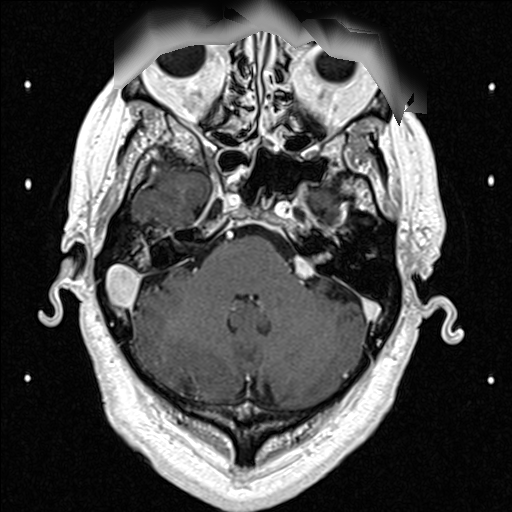
Axial MRI of the head at 1.5 T in a 69-year-old male patient, acquired for Gamma Knife radiosurgery planning. The patient's right is on the left of the image.
Slice 36 of 120, post-gadolinium T1-weighted (1.5 mm spacing, numbered from below).
Findings:
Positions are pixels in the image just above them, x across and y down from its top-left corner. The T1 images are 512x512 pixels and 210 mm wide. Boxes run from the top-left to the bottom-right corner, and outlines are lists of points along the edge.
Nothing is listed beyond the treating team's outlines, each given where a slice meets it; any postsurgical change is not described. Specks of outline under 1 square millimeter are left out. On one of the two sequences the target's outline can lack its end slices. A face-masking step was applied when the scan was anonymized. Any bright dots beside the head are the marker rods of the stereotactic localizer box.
Vestibular schwannoma on the left, 2 parts, box [294, 255, 315, 279]; box [314, 252, 331, 263]. It is bright after contrast.
Cochlea on the left, box [323, 243, 336, 252].
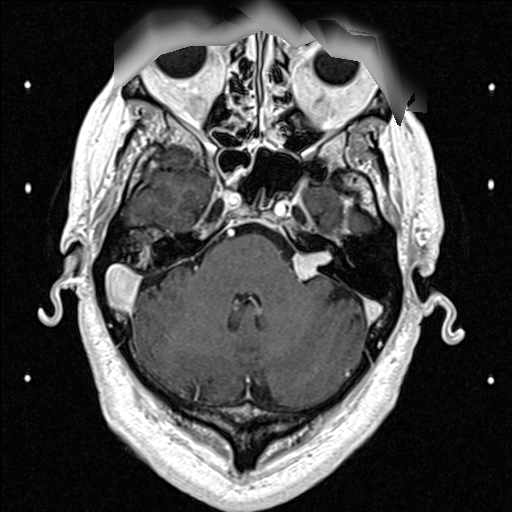
Post-gadolinium T1-weighted, one slice higher (37/120).
Tumor: box [292, 251, 332, 281]. On this slice it is 17 mm along its longest axis and 12 mm across. The lesion enhances fairly homogeneously.
Cochlea on the left, box [323, 243, 335, 253].
Impression:
The tumor is at its widest on T1 slice 37: 17 x 12 mm. Over all slices it is 10 mm tall, with a volume of 0.65 cm³.
Over all slices, the tumor's outline comes within 1 mm of the cochlea's.